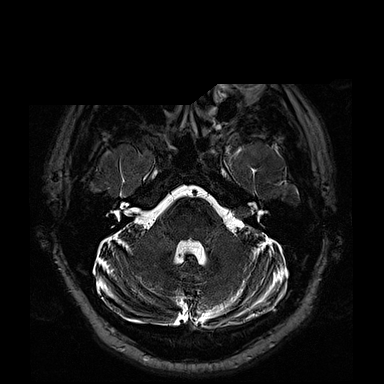
Axial MRI of the internal auditory canals at 3 T in a man, from routine clinical care. The patient's right is on the left of the image.
Slice 27 of 56, high-resolution T2-weighted (SPACE) (0.6 mm spacing, numbered from below).
FINDINGS:
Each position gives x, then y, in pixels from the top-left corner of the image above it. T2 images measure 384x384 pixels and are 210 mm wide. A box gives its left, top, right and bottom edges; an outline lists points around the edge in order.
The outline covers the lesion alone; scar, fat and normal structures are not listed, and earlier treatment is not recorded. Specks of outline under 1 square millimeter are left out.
There is a left-sided acoustic neuroma (vestibular schwannoma), box [235, 206, 251, 219]. It measures 9.7 x 8 mm on this slice (longest diameter and the width at right angles to it). Its signal is lower than that of CSF on this sequence.
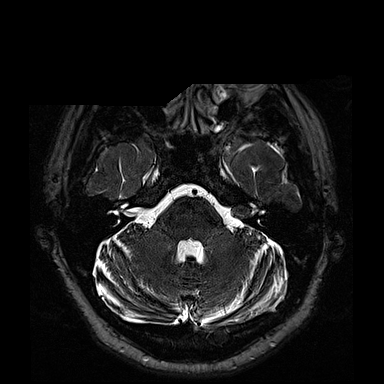
Slice 29 of 56.
Tumor: box [231, 205, 251, 219]. It measures 11 x 8.3 mm on this slice (longest diameter and the width at right angles to it).
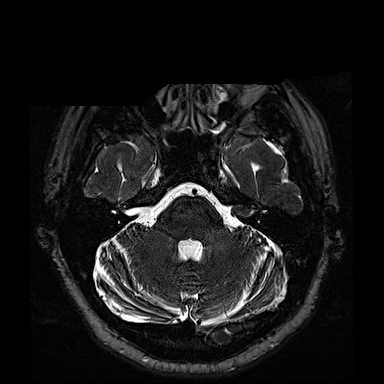
Slice 31 of 56.
Tumor: box [231, 205, 250, 218]. It measures 10 x 6.9 mm on this slice (longest diameter and the width at right angles to it). Its signal is lower than that of CSF on this sequence.
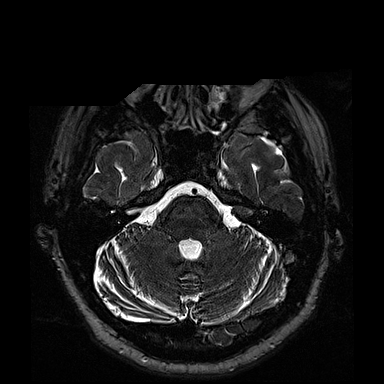
Slice 33 of 56.
Tumor: box [231, 206, 249, 219]. It measures 11 x 7.7 mm on this slice (longest diameter and the width at right angles to it).
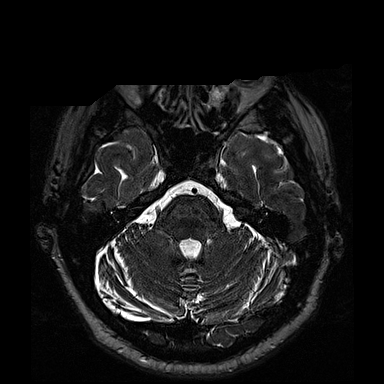
Slice 35 of 56.
Tumor: box [237, 207, 250, 214]. It measures 7.7 x 4.2 mm on this slice (longest diameter and the width at right angles to it).
Impression:
These levels pass through the middle part of a left acoustic neuroma (vestibular schwannoma) that spans 8.2 mm from bottom to top.